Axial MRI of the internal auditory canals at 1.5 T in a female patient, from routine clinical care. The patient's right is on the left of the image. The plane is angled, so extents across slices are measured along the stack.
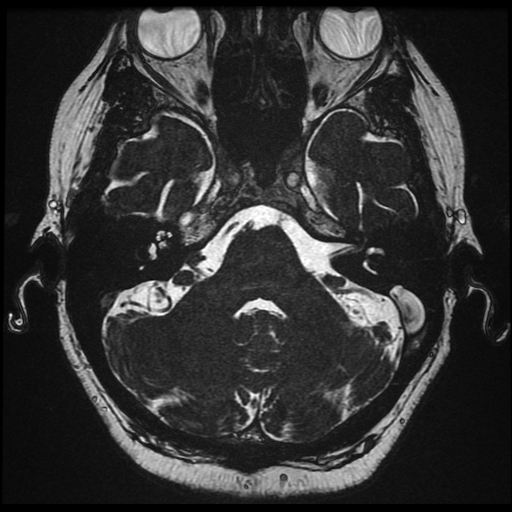
Heavily T2-weighted 3D FIESTA, slice 33 of 64 (counted upward, 0.5 mm apart).
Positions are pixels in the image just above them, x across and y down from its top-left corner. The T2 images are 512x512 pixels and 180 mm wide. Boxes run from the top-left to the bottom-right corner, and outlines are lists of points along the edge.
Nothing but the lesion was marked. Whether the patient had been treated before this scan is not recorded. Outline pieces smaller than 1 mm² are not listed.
There is a right-sided vestibular schwannoma, box [185, 252, 200, 265]. Longest in-plane diameter 5.8 mm, perpendicular width 4.7 mm.
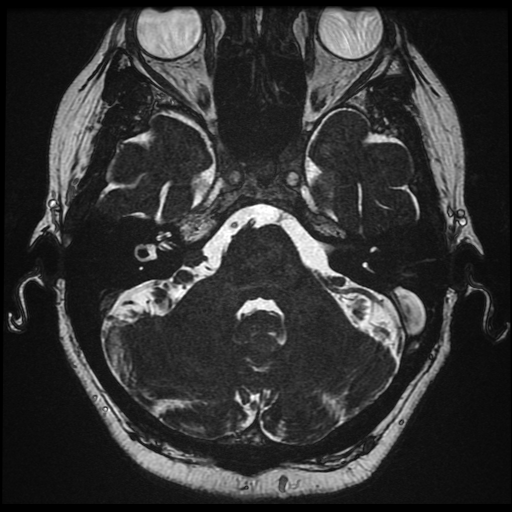
1 mm higher: slice 35/64.
Tumor: outline (198, 248), (187, 249), (185, 251), (185, 253), (183, 255), (183, 262), (185, 263), (185, 265), (188, 265), (188, 266), (192, 267), (195, 265), (199, 265), (202, 262), (203, 253). Longest in-plane diameter 7.7 mm, perpendicular width 7 mm. It is darker than the cerebrospinal fluid.
These levels pass through the lower part of a right vestibular schwannoma that spans 5 mm from bottom to top.